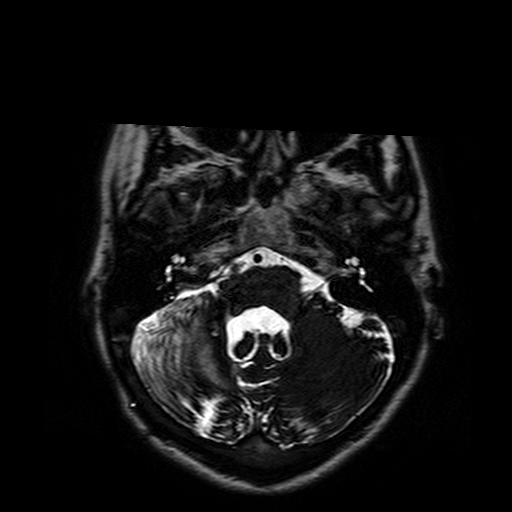
Routine clinical MRI of the inner ear region (axial, 1.5 T), woman; right side of the patient on the left.
Slice 38 of 77, T2-weighted 3D DRIVE (0.7 mm spacing, numbered from below).
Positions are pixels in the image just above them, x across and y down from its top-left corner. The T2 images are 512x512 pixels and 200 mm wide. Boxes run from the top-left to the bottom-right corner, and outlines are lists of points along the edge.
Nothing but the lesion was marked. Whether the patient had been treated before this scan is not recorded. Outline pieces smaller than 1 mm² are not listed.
Right vestibular schwannoma: 3 parts, outline (x=237, y=263), (x=235, y=263), (x=233, y=265), (x=233, y=273), (x=231, y=274), (x=231, y=278), (x=220, y=283), (x=220, y=287), (x=224, y=290), (x=227, y=290), (x=228, y=293), (x=240, y=290), (x=247, y=283), (x=247, y=277), (x=245, y=275), (x=240, y=275), (x=239, y=274); box x1=199, y1=263, x2=218, y2=278; box x1=212, y1=324, x2=220, y2=337. It is darker than the cerebrospinal fluid.
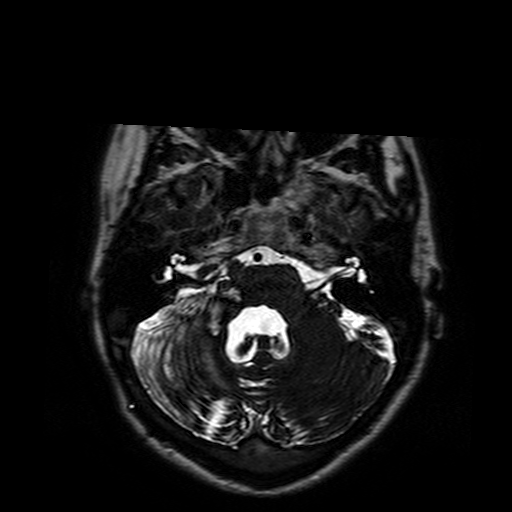
Slice 40 of 77, 1.4 mm higher.
The tumor on this image: 3 parts, box x1=217, y1=261, x2=247, y2=302; box x1=209, y1=302, x2=226, y2=337; box x1=198, y1=264, x2=218, y2=279. Its signal is lower than that of CSF on this sequence.
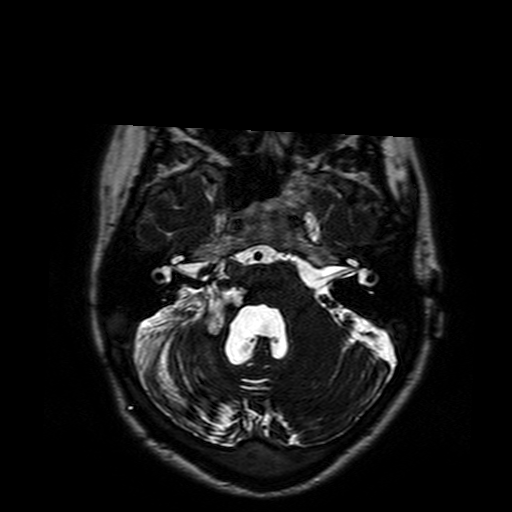
Slice 42 of 77, 1.4 mm higher.
The tumor on this image: outline (x=233, y=260), (x=224, y=259), (x=217, y=268), (x=210, y=264), (x=199, y=271), (x=199, y=277), (x=212, y=272), (x=217, y=274), (x=213, y=284), (x=207, y=286), (x=209, y=305), (x=205, y=324), (x=212, y=335), (x=222, y=331), (x=227, y=306), (x=243, y=306), (x=246, y=289), (x=234, y=285), (x=245, y=279), (x=247, y=269). Longest in-plane diameter 30 mm, perpendicular width 20 mm.
These levels pass through the lower part of a right vestibular schwannoma that spans 13 mm from bottom to top.